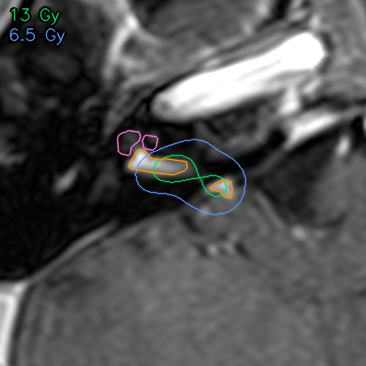
Close-up axial MR images (50 mm field) with the lines of a single-session Gamma Knife plan; 48-year-old female patient, patient's left on the viewer's right.
Lower level, contrast-enhanced T1-weighted 3D gradient-echo.
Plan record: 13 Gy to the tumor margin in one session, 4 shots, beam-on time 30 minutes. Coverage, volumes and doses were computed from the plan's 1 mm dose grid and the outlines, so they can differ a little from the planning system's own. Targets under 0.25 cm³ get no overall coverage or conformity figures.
A right vestibular schwannoma is outlined in orange. The prescription dose of 13 Gy is drawn in green and the 6.5 Gy isodose in blue. The pink line outlines the right cochlea. On this slice about 53% of the target is inside the prescription isodose, and the rest lies outside it. The cochlea lies outside the 6.5 Gy line on this slice.
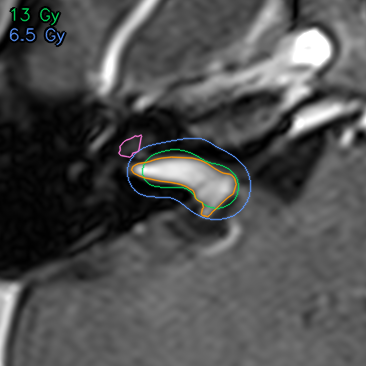
Contrast-enhanced T1-weighted 3D gradient-echo, largest cross-section of the target.
On this slice about 92% of the target is inside the prescription isodose. The cochlea lies outside the 6.5 Gy line on this slice.
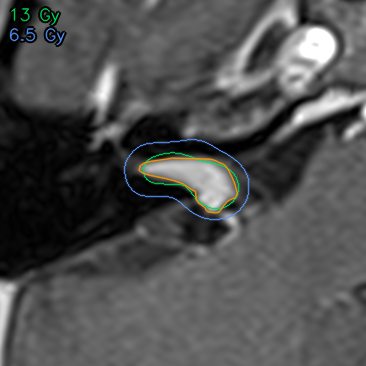
Contrast-enhanced T1-weighted 3D gradient-echo, upper part of the target.
On this slice about 95% of the target is inside the prescription isodose.
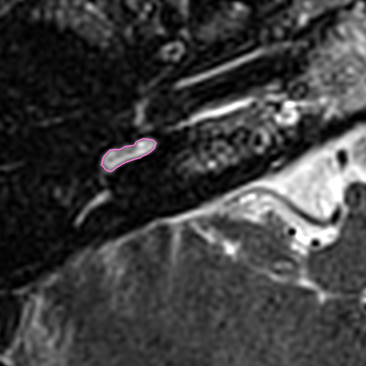
T2-weighted 3D turbo spin-echo, level of the cochlea.
The cochlea lies outside the 6.5 Gy line on this slice.
The target volume is 0.20 cm³. The highest dose in the grid is about 26 Gy.
Whole-cochlea dose: mean ~2.5 Gy, maximum ~8.3 Gy.